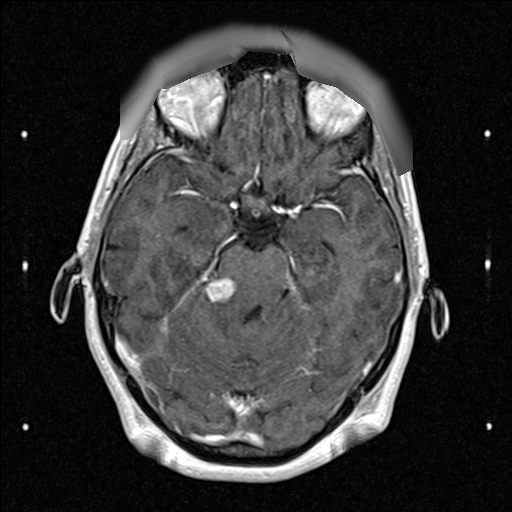
Axial MRI of the head at 1.5 T in a 48-year-old woman, acquired for Gamma Knife radiosurgery planning. The patient's right is on the left of the image.
Slice 48 of 120, contrast-enhanced T1-weighted 3D gradient-echo (1.5 mm spacing, numbered from below).
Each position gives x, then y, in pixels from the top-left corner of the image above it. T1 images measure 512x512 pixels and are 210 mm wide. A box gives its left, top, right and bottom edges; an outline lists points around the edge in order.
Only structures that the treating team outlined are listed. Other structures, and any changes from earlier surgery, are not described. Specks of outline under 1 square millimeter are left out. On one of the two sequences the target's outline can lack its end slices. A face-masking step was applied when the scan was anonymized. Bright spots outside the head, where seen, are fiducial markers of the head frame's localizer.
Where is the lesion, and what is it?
Right vestibular schwannoma: box (x1=205 y1=276 x2=236 y2=302). On this slice it is 13 mm along its longest axis and 10 mm across. Enhancement is strong and mostly uniform.
This level passes through the upper part of the tumor, which is 32 mm tall in all.